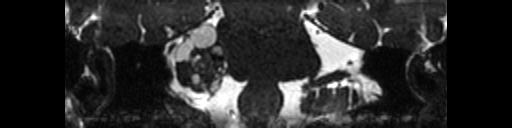
Routine MRI of the internal auditory meatuses and cerebellopontine angles, coronal plane, 1.5 T, male patient. The patient's left is on the viewer's right. These are multiplanar reformats.
Slice 50 of 75, heavily T2-weighted 3D CISS (0.4 mm spacing, numbered from anterior to posterior).
Findings:
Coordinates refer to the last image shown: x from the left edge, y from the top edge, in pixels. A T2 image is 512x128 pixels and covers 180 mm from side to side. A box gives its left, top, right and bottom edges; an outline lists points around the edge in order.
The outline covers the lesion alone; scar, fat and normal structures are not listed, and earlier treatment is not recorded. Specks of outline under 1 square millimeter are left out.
Vestibular schwannoma (acoustic neuroma) on the right, outline [200, 24], [183, 39], [183, 43], [169, 58], [171, 70], [179, 83], [214, 92], [220, 89], [222, 80], [228, 73], [228, 63], [224, 61], [226, 51], [214, 26]. Longest in-plane diameter 24 mm, perpendicular width 20 mm. It is darker than the cerebrospinal fluid.
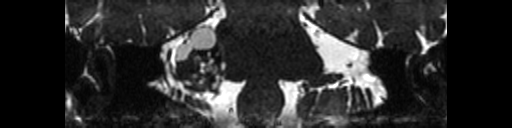
1.2 mm further back: slice 53/75.
Tumor: outline [203, 25], [195, 29], [179, 46], [175, 55], [170, 58], [170, 65], [174, 79], [178, 83], [194, 88], [217, 90], [227, 73], [226, 63], [222, 61], [223, 46], [218, 42], [214, 29], [211, 26]. Longest in-plane diameter 23 mm, perpendicular width 20 mm. It is darker than the cerebrospinal fluid.
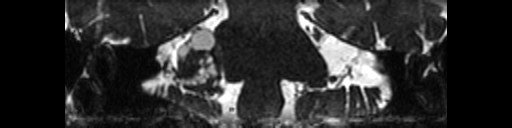
1.2 mm further back: slice 56/75.
Tumor: outline [196, 30], [185, 42], [185, 45], [178, 49], [177, 55], [172, 58], [174, 80], [177, 83], [196, 88], [216, 88], [221, 83], [223, 75], [227, 73], [223, 63], [219, 61], [222, 51], [219, 50], [212, 32]. Longest in-plane diameter 22 mm, perpendicular width 19 mm.
Impression:
These levels pass through the back part of the tumor, which measures 24 mm from front to back in all.